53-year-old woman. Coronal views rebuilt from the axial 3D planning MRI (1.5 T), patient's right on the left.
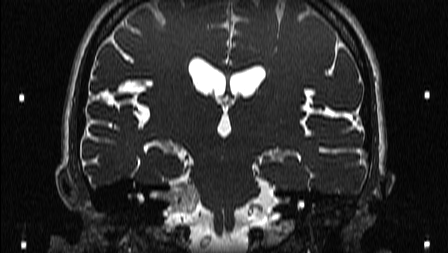
High-resolution T2-weighted (CISS), coronal plane 1 of 3, front to back.
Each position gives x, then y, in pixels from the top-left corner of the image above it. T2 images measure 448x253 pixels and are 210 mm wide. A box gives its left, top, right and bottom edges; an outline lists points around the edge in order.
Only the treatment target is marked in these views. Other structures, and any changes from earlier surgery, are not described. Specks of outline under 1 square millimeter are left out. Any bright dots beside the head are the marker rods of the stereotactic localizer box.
Right vestibular schwannoma: box [155, 182, 200, 214]. Transverse 21 mm, craniocaudal 15 mm in this plane. It is darker than the cerebrospinal fluid.
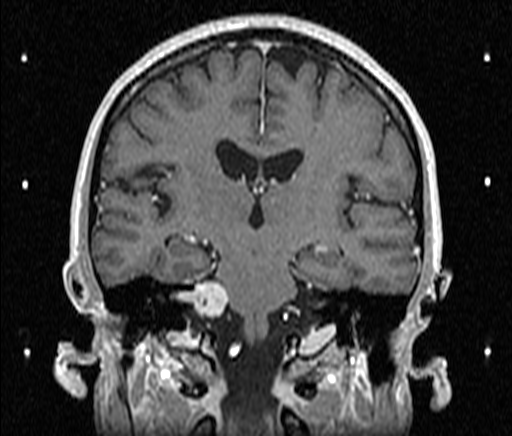
Contrast-enhanced T1-weighted, same coronal plane.
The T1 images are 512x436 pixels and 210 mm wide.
Schwannoma, box [177, 281, 229, 317]. Transverse 21 mm, craniocaudal 15 mm in this plane. It enhances and is brighter than brain.
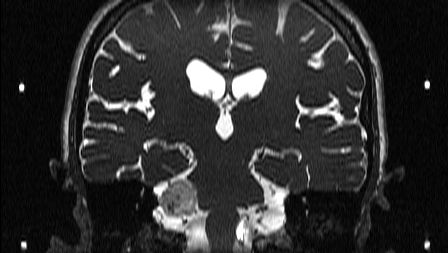
High-resolution T2-weighted (CISS), coronal plane 2 of 3, front to back.
Schwannoma, box [161, 179, 198, 217]. Transverse 17 mm, craniocaudal 18 mm in this plane.
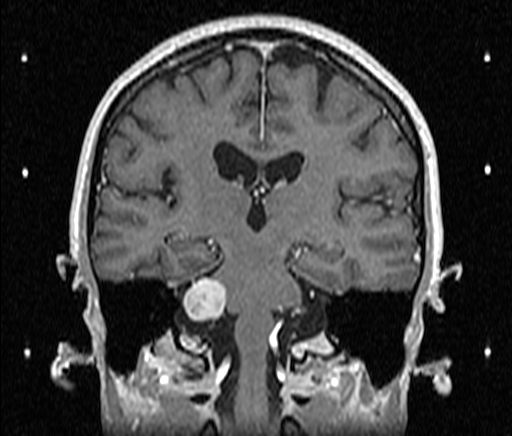
Contrast-enhanced T1-weighted, same coronal plane.
Schwannoma, box [184, 277, 226, 320]. Transverse 17 mm, craniocaudal 18 mm in this plane. The lesion enhances fairly homogeneously.
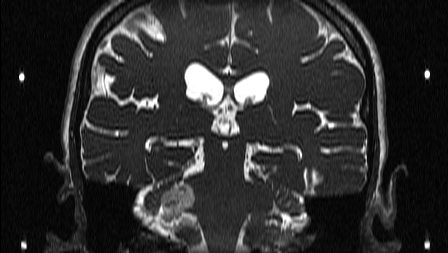
High-resolution T2-weighted (CISS), coronal plane 3 of 3, front to back.
Schwannoma, box [160, 182, 196, 216]. Transverse 17 mm, craniocaudal 16 mm in this plane.
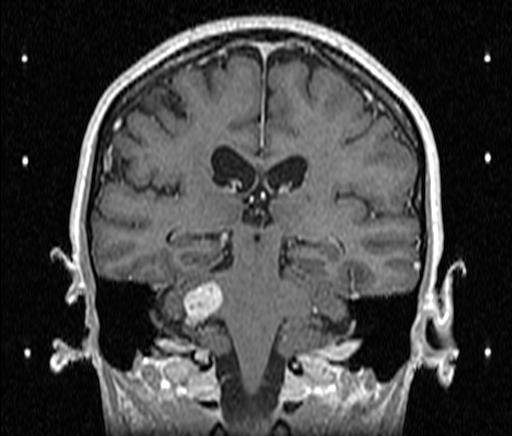
Contrast-enhanced T1-weighted, same coronal plane.
Schwannoma, box [183, 281, 224, 320]. Transverse 17 mm, craniocaudal 16 mm in this plane.
From the outlines on all axial T1 slices, the tumor spans 22 mm from side to side, 20 mm from front to back and 18 mm from bottom to top; its volume is 3.4 cm³.